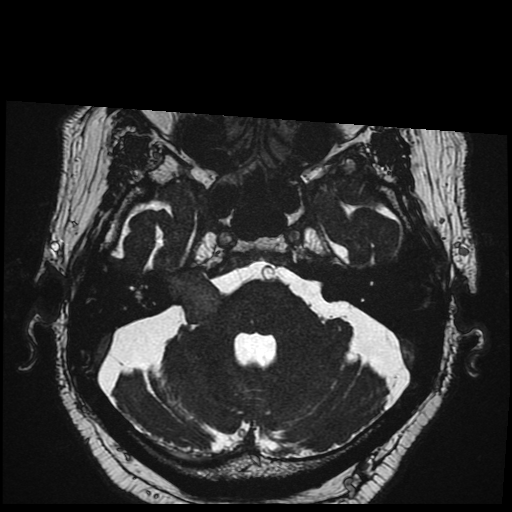
Routine MRI of the internal auditory meatuses and cerebellopontine angles, axial plane, 1.5 T, male patient. The patient's left is on the viewer's right.
Heavily T2-weighted 3D FIESTA image, slice 37/72 from the bottom; slice spacing 0.5 mm.
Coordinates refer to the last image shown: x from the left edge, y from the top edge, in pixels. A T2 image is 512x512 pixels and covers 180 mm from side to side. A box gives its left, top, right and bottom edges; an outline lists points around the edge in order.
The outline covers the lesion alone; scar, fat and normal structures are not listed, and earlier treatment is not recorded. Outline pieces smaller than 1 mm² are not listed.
Right vestibular schwannoma: outline [162, 273], [161, 276], [168, 281], [168, 291], [171, 297], [182, 304], [184, 317], [188, 323], [206, 324], [219, 314], [224, 303], [222, 296], [219, 294], [219, 290], [198, 269], [186, 269], [179, 273]. It measures 25 x 18 mm on this slice (longest diameter and the width at right angles to it). Its signal is lower than that of CSF on this sequence.
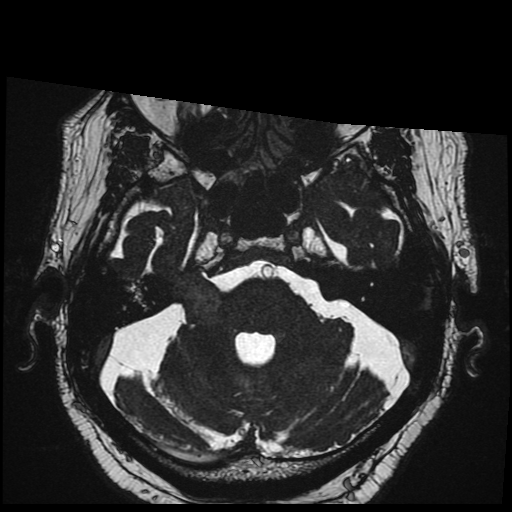
Slice 39 of 72, 1 mm higher.
The tumor on this image: outline [165, 276], [173, 286], [171, 289], [173, 297], [181, 301], [185, 317], [191, 324], [198, 327], [207, 327], [220, 322], [224, 316], [226, 306], [216, 284], [197, 272], [179, 275], [169, 273]. It measures 25 x 16 mm on this slice (longest diameter and the width at right angles to it). It is darker than the cerebrospinal fluid.
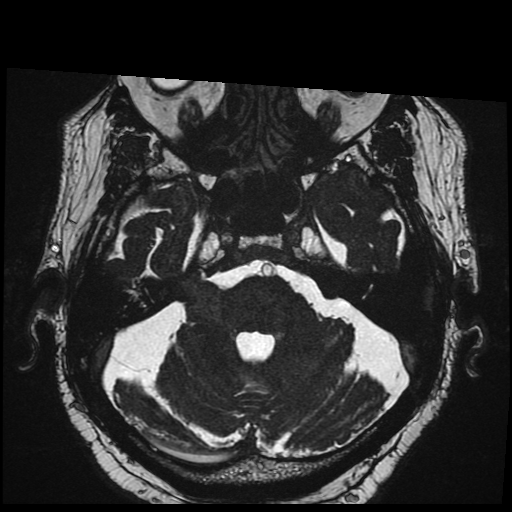
Slice 41 of 72, 1 mm higher.
The tumor on this image: outline [192, 274], [180, 284], [188, 300], [186, 307], [187, 320], [195, 324], [215, 324], [221, 322], [224, 298], [219, 286], [215, 282], [201, 280], [197, 274]. It measures 20 x 16 mm on this slice (longest diameter and the width at right angles to it).
Largest axial size 25 x 16 mm, craniocaudal extent 12 mm, volume 2.1 cm³ (from the T2 outlines on all slices).